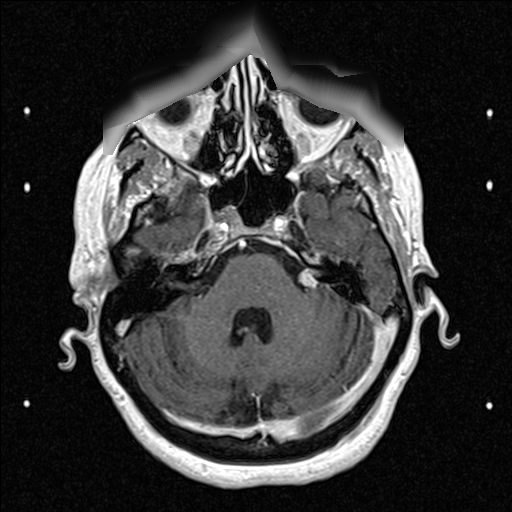
MRI through the posterior fossa, axial plane, 1.5 T. 67-year-old woman; planning study for stereotactic radiosurgery. Anterior is up and the patient's left is on the viewer's right.
Contrast-enhanced T1-weighted 3D gradient-echo image, slice 44/120 from the bottom; slice spacing 1.5 mm.
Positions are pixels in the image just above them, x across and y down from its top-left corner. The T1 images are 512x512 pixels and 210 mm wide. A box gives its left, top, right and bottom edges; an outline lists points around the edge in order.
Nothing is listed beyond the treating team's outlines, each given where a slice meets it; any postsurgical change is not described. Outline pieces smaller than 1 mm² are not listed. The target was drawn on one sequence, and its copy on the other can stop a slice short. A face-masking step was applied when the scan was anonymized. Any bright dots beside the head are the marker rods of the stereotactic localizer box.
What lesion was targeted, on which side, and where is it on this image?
Left vestibular schwannoma: box {"x1": 299, "y1": 268, "x2": 318, "y2": 289}. On this slice it is 9.3 mm along its longest axis and 7 mm across. It enhances strongly and fairly evenly.
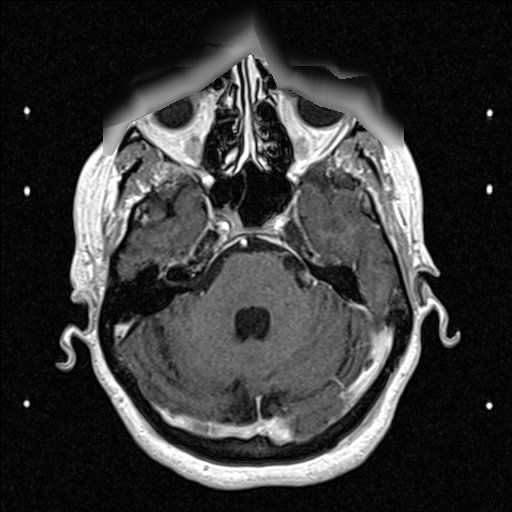
Next slice up, contrast-enhanced T1-weighted 3D gradient-echo (45 of 120).
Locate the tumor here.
Schwannoma, box {"x1": 301, "y1": 272, "x2": 311, "y2": 283}. On this slice it is 5.1 mm along its longest axis and 3.2 mm across. The tumor's outline ends on this slice.
These levels pass through the upper part of the tumor, which is 9 mm tall in all.